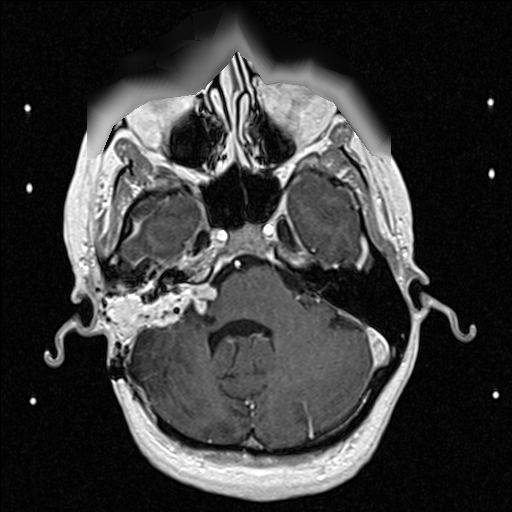
49-year-old female patient. Axial 1.5 T MRI through the skull base and posterior fossa, done to plan Gamma Knife treatment; right side of the patient on the left.
Contrast-enhanced T1-weighted image, slice 35/120 from the bottom; slice spacing 1.5 mm.
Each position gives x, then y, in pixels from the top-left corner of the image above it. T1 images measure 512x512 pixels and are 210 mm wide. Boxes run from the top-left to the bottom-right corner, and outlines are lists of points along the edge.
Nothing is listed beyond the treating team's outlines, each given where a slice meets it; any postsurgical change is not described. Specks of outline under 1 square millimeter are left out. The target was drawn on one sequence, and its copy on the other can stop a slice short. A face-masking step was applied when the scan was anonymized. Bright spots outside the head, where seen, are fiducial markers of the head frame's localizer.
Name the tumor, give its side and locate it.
Vestibular schwannoma on the right, outline (x=204, y=313), (x=202, y=313), (x=196, y=310), (x=191, y=292), (x=191, y=288), (x=194, y=286), (x=201, y=284), (x=208, y=285), (x=216, y=289), (x=217, y=291), (x=216, y=297), (x=214, y=300), (x=209, y=299), (x=206, y=301), (x=207, y=309). Longest in-plane diameter 12 mm, perpendicular width 10 mm. It enhances and is brighter than brain.
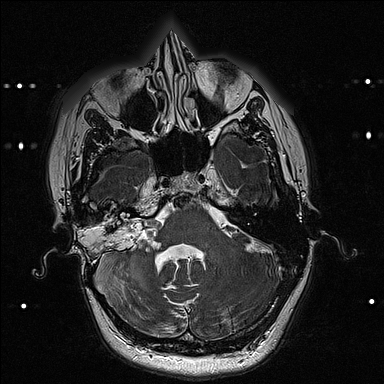
High-resolution T2-weighted image at about the same level (slice 18 of 40).
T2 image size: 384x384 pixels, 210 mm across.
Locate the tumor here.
Tumor: outline (x=161, y=221), (x=161, y=227), (x=159, y=230), (x=156, y=229), (x=154, y=231), (x=154, y=234), (x=153, y=239), (x=150, y=240), (x=148, y=239), (x=145, y=233), (x=143, y=221), (x=145, y=219), (x=152, y=218). Longest in-plane diameter 12 mm, perpendicular width 10 mm.
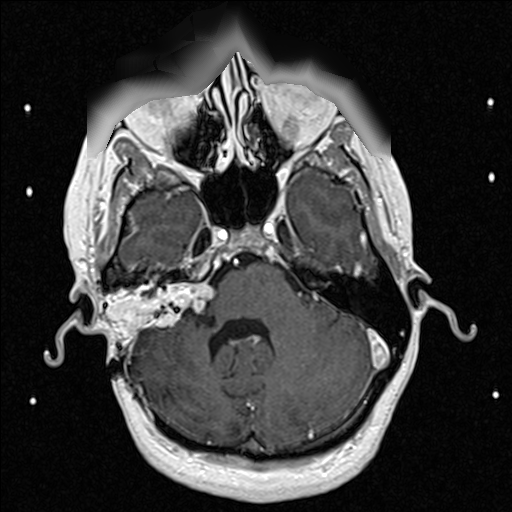
Next slice up, contrast-enhanced T1-weighted (36 of 120).
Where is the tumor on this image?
Tumor: outline (x=195, y=312), (x=192, y=307), (x=192, y=296), (x=190, y=293), (x=190, y=287), (x=196, y=283), (x=200, y=283), (x=208, y=285), (x=214, y=290), (x=214, y=296), (x=212, y=299), (x=206, y=300), (x=204, y=308), (x=199, y=314). Longest in-plane diameter 13 mm, perpendicular width 10 mm.
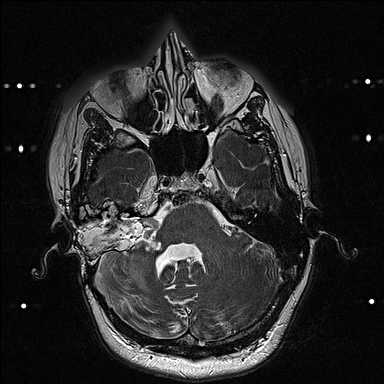
High-resolution T2-weighted image at about the same level (slice 19 of 40).
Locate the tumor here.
Tumor: outline (x=155, y=218), (x=160, y=222), (x=160, y=227), (x=158, y=229), (x=154, y=230), (x=152, y=237), (x=148, y=240), (x=147, y=240), (x=143, y=235), (x=144, y=227), (x=142, y=224), (x=142, y=220), (x=146, y=217). Longest in-plane diameter 13 mm, perpendicular width 10 mm.
These levels pass through the middle part of a right vestibular schwannoma that spans 18 mm from bottom to top.